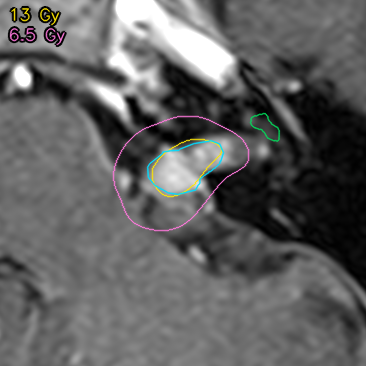
Radiosurgery plan review: outlines and dose lines on magnified axial MRI, field 50 mm wide, radiological orientation. 39-year-old woman.
Lower level, T1-weighted with contrast.
Findings:
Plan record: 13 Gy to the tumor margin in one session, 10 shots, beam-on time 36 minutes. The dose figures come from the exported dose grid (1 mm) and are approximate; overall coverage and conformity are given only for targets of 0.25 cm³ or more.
The cyan line is the outline of the target, a left vestibular schwannoma. The yellow line is the prescription isodose, 13 Gy, and the pink line is half of it, 6.5 Gy. The green line outlines the left cochlea. The prescription line covers about 87% of the target on this slice. The cochlea lies outside the 6.5 Gy line on this slice.
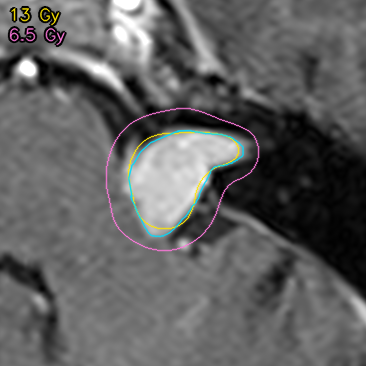
T1-weighted with contrast, largest cross-section of the target.
The prescription line covers about 94% of the target on this slice.
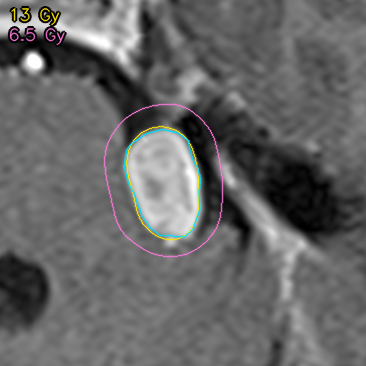
T1-weighted with contrast, upper part of the target.
The prescription line covers about 98% of the target on this slice.
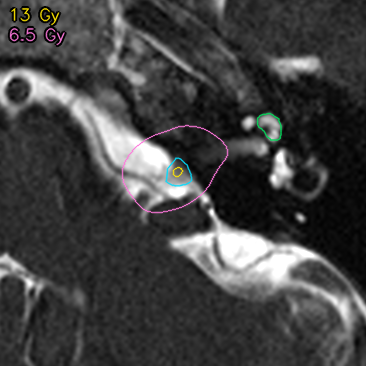
Cochlear level, high-resolution T2-weighted (CISS).
The cochlea lies outside the 6.5 Gy line on this slice.
Impression:
The 13 Gy line is the 51% isodose (maximum about 26 Gy). It encloses 1.3 cm³ and covers about 93% of the 1.3 cm³ target, with selectivity near 0.92, a Paddick index near 0.86 and a gradient index near 2.8.
Over all its slices, the cochlea receives a mean dose of about 2.5 Gy and a maximum of about 4.9 Gy.